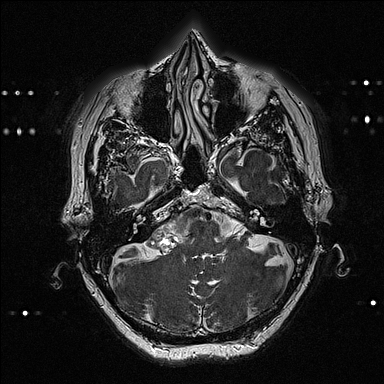
77-year-old woman. Axial 1.5 T MRI through the skull base and posterior fossa, done to plan Gamma Knife treatment; right side of the patient on the left.
Slice 25 of 40, T2-weighted 3D turbo spin-echo (1.5 mm spacing, numbered from below).
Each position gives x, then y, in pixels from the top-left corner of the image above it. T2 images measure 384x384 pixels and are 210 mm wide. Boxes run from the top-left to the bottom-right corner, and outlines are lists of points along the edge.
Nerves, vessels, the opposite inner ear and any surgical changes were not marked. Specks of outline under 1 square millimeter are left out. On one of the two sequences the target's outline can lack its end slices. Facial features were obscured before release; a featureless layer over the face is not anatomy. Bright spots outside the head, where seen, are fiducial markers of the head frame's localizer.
There is a right-sided vestibular schwannoma, outline (172,228), (172,237), (175,245), (168,251), (162,253), (154,249), (147,243), (151,236), (160,227), (165,225). It measures 16 x 14 mm on this slice (longest diameter and the width at right angles to it).
Right cochlea: box (x1=136 y1=215 x2=146 y2=225).
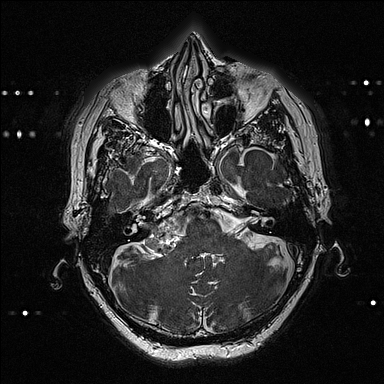
Slice 26 of 40, T2-weighted 3D turbo spin-echo.
Schwannoma, outline (175,223), (177,229), (175,232), (175,248), (167,255), (163,255), (146,245), (145,240), (149,234), (149,232), (145,231), (147,229), (144,228), (145,226), (153,225), (156,223), (159,224), (165,220). It measures 20 x 19 mm on this slice (longest diameter and the width at right angles to it).
Right cochlea: box (x1=135 y1=214 x2=146 y2=223).
These levels pass through the lower part of a right vestibular schwannoma that spans 18 mm from bottom to top.
Over all slices, the tumor's outline comes within 1 mm of the cochlea's.